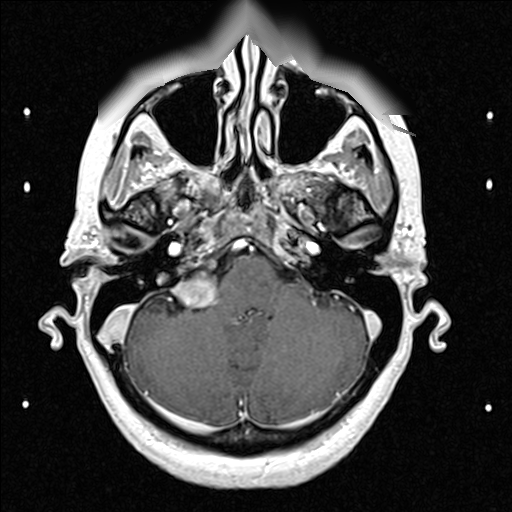
64-year-old female patient. Axial 1.5 T MRI through the skull base and posterior fossa, done to plan Gamma Knife treatment; right side of the patient on the left.
Slice 28 of 120, T1-weighted with contrast (1.5 mm spacing, numbered from below).
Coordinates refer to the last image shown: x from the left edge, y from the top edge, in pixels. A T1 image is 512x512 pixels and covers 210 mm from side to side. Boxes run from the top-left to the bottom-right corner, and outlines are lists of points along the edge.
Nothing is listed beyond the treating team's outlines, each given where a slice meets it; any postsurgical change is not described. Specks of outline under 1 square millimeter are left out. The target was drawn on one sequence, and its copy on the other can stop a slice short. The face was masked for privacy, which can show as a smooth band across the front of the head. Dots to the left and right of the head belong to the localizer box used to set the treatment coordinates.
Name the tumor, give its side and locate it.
There is a right-sided acoustic neuroma (vestibular schwannoma), box {"left": 172, "top": 277, "right": 216, "bottom": 307}. Longest in-plane diameter 18 mm, perpendicular width 12 mm. The lesion enhances fairly homogeneously.
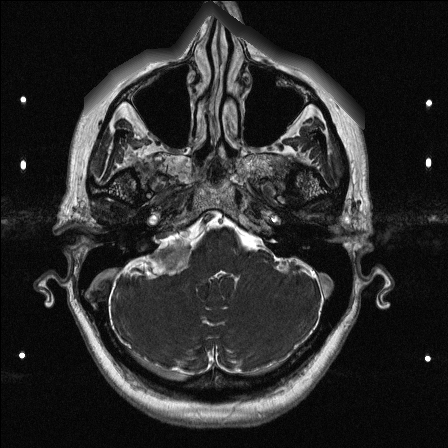
The matching heavily T2-weighted 3D CISS slice (27 of 80).
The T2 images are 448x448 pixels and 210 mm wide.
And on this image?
The tumor on this image: box {"left": 153, "top": 246, "right": 189, "bottom": 270}. Longest in-plane diameter 17 mm, perpendicular width 12 mm. It is darker than the cerebrospinal fluid.
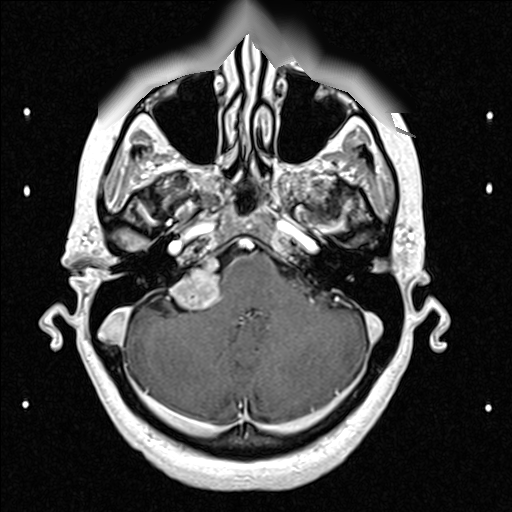
Next slice up, T1-weighted with contrast (29 of 120).
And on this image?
The tumor on this image: box {"left": 169, "top": 257, "right": 219, "bottom": 309}. Longest in-plane diameter 24 mm, perpendicular width 18 mm.
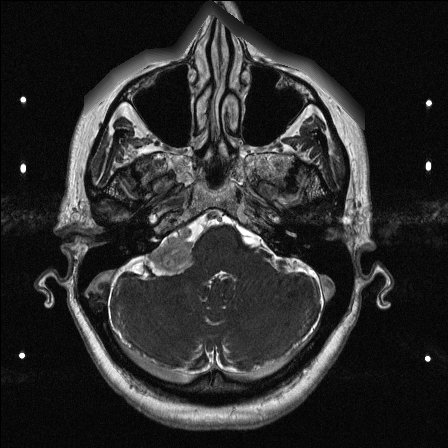
The matching heavily T2-weighted 3D CISS slice (28 of 80).
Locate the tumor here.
The tumor on this image: box {"left": 148, "top": 231, "right": 191, "bottom": 272}. Longest in-plane diameter 22 mm, perpendicular width 16 mm. It is darker than the cerebrospinal fluid.
These levels pass through the lower part of a right acoustic neuroma (vestibular schwannoma) that spans 22 mm from bottom to top.